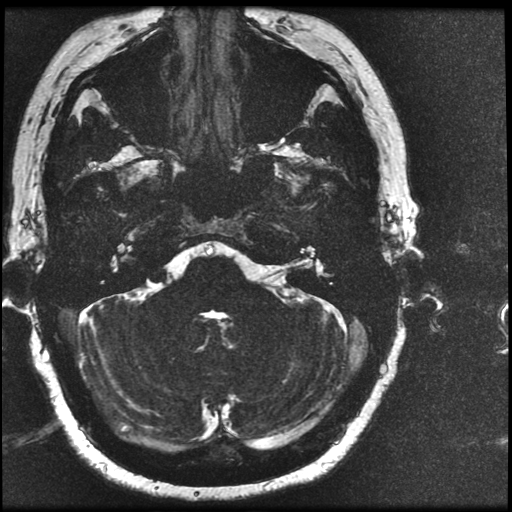
Routine clinical MRI of the inner ear region (axial, 1.5 T), female patient; right side of the patient on the left.
FIESTA, slice 28 of 56 (counted upward, 0.5 mm apart).
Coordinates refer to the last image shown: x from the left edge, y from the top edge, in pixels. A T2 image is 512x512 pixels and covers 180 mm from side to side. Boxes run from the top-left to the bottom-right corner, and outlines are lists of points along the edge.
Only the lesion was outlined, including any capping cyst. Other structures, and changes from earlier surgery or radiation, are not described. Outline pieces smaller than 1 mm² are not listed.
Vestibular schwannoma on the right, outline (136, 261), (136, 266), (138, 267), (138, 269), (143, 274), (148, 276), (151, 280), (153, 280), (157, 283), (163, 282), (166, 280), (167, 271), (165, 269), (146, 266), (142, 262). It measures 12 x 5.8 mm on this slice (longest diameter and the width at right angles to it). It is darker than the cerebrospinal fluid.
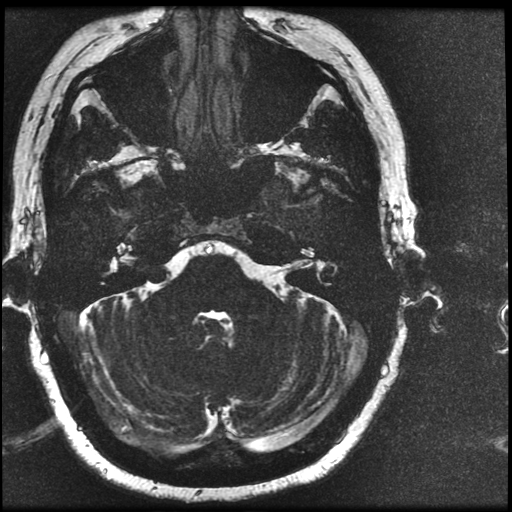
1 mm higher: slice 30/56.
The tumor on this image: box [134, 258, 167, 282]. It measures 12 x 7.4 mm on this slice (longest diameter and the width at right angles to it).
These levels pass through the middle part of a right vestibular schwannoma that spans 7.5 mm from bottom to top.